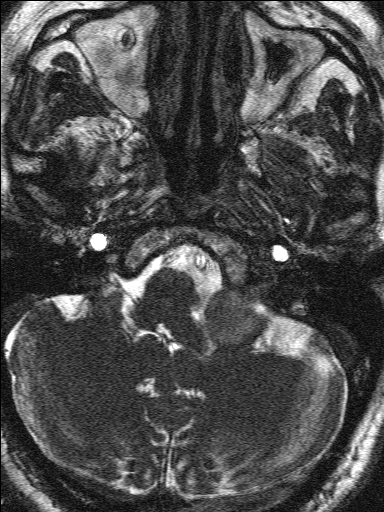
Axial MRI of the internal auditory canals at 1.5 T in a man, from routine clinical care. The patient's right is on the left of the image.
CISS image, slice 7/40 from the bottom; slice spacing 0.9 mm.
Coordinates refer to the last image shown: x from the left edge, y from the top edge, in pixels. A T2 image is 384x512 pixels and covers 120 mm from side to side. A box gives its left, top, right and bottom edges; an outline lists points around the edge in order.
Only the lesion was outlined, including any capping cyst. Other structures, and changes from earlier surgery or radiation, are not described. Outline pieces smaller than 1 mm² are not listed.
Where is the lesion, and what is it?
On the patient's left side there is an acoustic neuroma (vestibular schwannoma): outline (x=222, y=290), (x=211, y=296), (x=207, y=304), (x=209, y=339), (x=221, y=349), (x=239, y=350), (x=252, y=344), (x=265, y=330), (x=266, y=323), (x=253, y=312), (x=249, y=301), (x=243, y=294), (x=232, y=290). On this slice it is 20 mm along its longest axis and 18 mm across. It is darker than the cerebrospinal fluid.
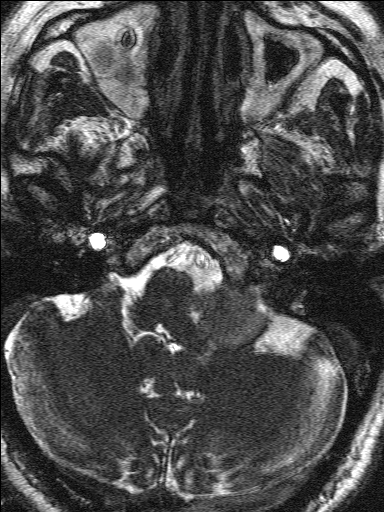
Slice 8 of 40.
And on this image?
The tumor on this image: outline (x=215, y=288), (x=201, y=300), (x=198, y=316), (x=200, y=331), (x=218, y=348), (x=227, y=351), (x=242, y=350), (x=260, y=338), (x=268, y=327), (x=268, y=320), (x=261, y=314), (x=258, y=297), (x=252, y=288). On this slice it is 22 mm along its longest axis and 21 mm across.
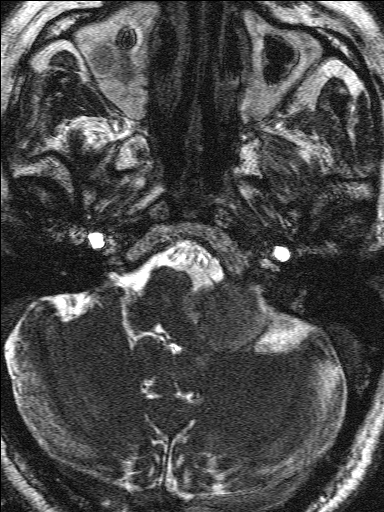
Slice 9 of 40.
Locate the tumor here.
The tumor on this image: outline (x=208, y=286), (x=188, y=295), (x=186, y=316), (x=194, y=323), (x=201, y=338), (x=212, y=347), (x=224, y=351), (x=242, y=349), (x=251, y=344), (x=268, y=325), (x=269, y=315), (x=262, y=299), (x=235, y=286). On this slice it is 27 mm along its longest axis and 21 mm across. It is darker than the cerebrospinal fluid.
These levels pass through the lower part of the tumor, which is 34 mm tall in all.